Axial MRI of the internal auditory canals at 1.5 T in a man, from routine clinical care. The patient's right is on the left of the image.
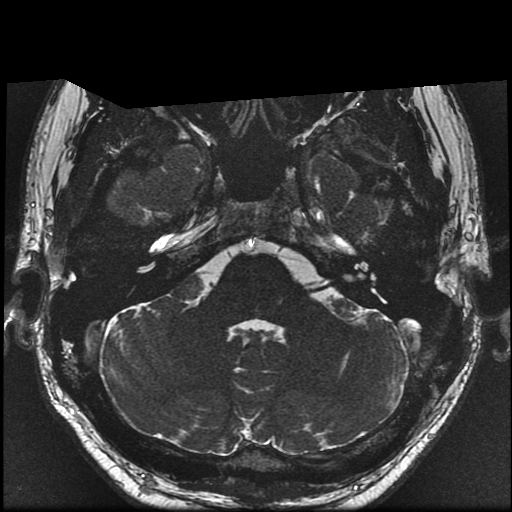
Slice 14 of 56, high-resolution T2-weighted (FIESTA) (0.5 mm spacing, numbered from below).
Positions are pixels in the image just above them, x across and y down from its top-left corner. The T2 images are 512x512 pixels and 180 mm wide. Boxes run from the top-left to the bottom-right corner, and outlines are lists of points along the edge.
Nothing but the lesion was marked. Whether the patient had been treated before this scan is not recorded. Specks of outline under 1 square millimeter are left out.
There is a right-sided vestibular schwannoma, outline [204, 281], [197, 273], [191, 273], [188, 276], [186, 276], [182, 281], [180, 281], [177, 285], [172, 287], [172, 296], [176, 297], [178, 300], [184, 300], [184, 301], [198, 300], [202, 292], [205, 290]. On this slice it is 12 mm along its longest axis and 9.6 mm across. Compared with the bright fluid it appears gray.
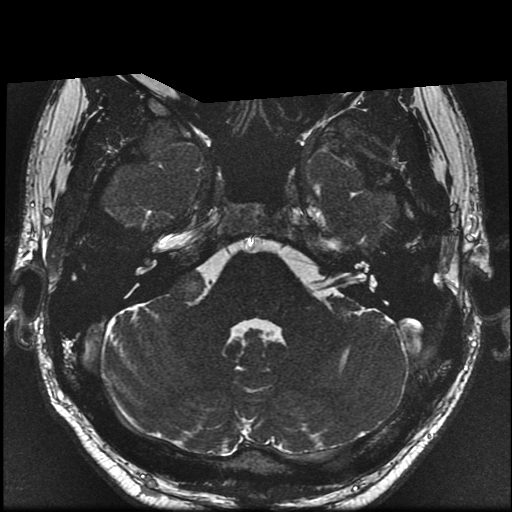
Slice 16 of 56.
Tumor: outline [197, 271], [185, 272], [177, 280], [175, 280], [175, 282], [170, 287], [170, 295], [173, 300], [178, 302], [189, 302], [192, 300], [196, 300], [200, 295], [202, 295], [202, 292], [204, 290], [204, 281], [202, 279], [202, 276]. On this slice it is 13 mm along its longest axis and 10 mm across.
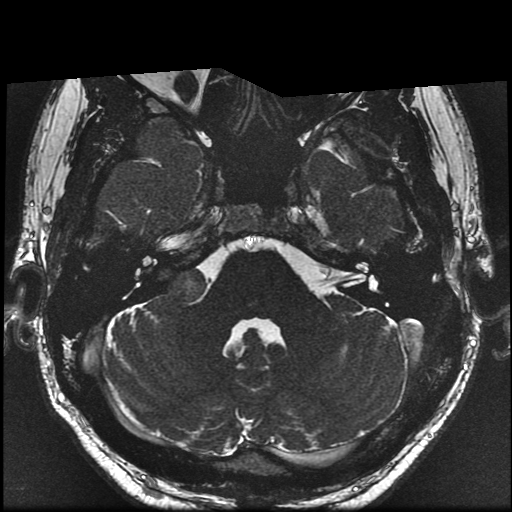
Slice 18 of 56.
Tumor: outline [158, 272], [158, 280], [162, 283], [163, 288], [168, 295], [177, 301], [186, 303], [198, 302], [207, 292], [208, 286], [202, 272], [194, 269], [176, 271], [175, 269], [163, 268]. On this slice it is 19 mm along its longest axis and 13 mm across. It is darker than the cerebrospinal fluid.
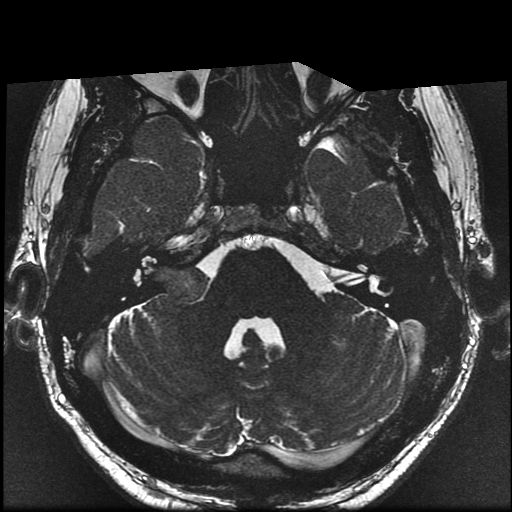
Slice 20 of 56.
Tumor: outline [154, 271], [153, 279], [160, 283], [165, 296], [174, 303], [200, 302], [210, 288], [209, 279], [198, 269], [177, 270], [172, 267], [160, 267]. On this slice it is 20 mm along its longest axis and 14 mm across. It is darker than the cerebrospinal fluid.
These levels pass through the lower part of a right vestibular schwannoma that spans 12 mm from bottom to top.